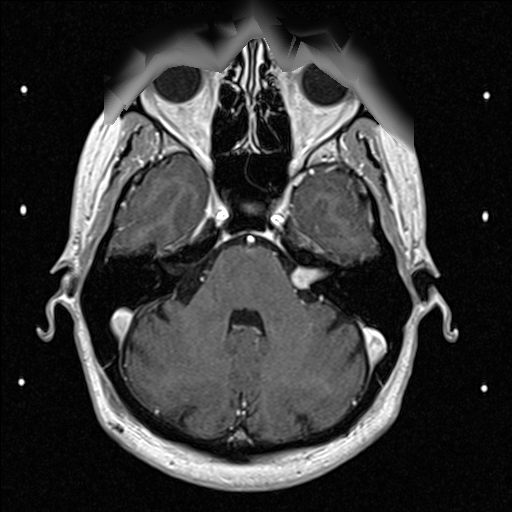
MRI through the posterior fossa, axial plane, 1.5 T. 54-year-old woman; planning study for stereotactic radiosurgery. Anterior is up and the patient's left is on the viewer's right.
T1-weighted with contrast image, slice 53/120 from the bottom; slice spacing 1.5 mm.
Findings:
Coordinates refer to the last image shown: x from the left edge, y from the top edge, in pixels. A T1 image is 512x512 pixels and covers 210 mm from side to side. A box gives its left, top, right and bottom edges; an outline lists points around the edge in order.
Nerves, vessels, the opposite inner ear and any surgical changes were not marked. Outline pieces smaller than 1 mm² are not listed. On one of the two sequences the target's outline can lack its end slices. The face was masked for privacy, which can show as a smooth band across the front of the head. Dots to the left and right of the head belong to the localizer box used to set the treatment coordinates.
On the patient's left side there is a vestibular schwannoma (acoustic neuroma): box left=291, top=268, right=325, bottom=289. On this slice it is 14 mm along its longest axis and 8.7 mm across. The lesion enhances.
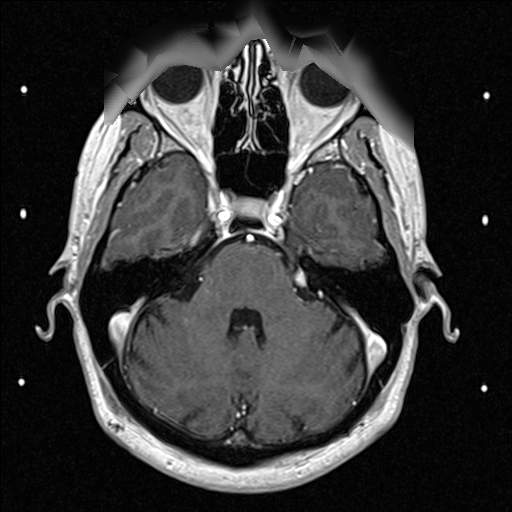
Next slice up, T1-weighted with contrast (54 of 120).
The tumor on this image: box left=294, top=271, right=306, bottom=286. On this slice it is 6.6 mm along its longest axis and 4.9 mm across.
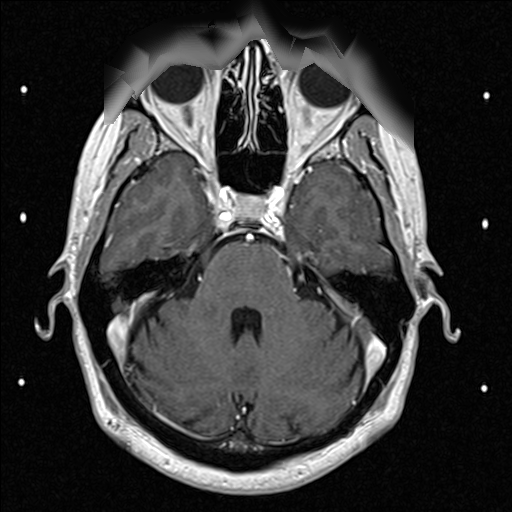
Next slice up, T1-weighted with contrast (55 of 120).
The tumor on this image: box left=300, top=275, right=303, bottom=280. On this slice it is 2 mm along its longest axis and 1.7 mm across. This is the highest slice with a tumor outline.
IMPRESSION:
These levels pass through the upper part of the tumor, which is 10 mm tall in all.